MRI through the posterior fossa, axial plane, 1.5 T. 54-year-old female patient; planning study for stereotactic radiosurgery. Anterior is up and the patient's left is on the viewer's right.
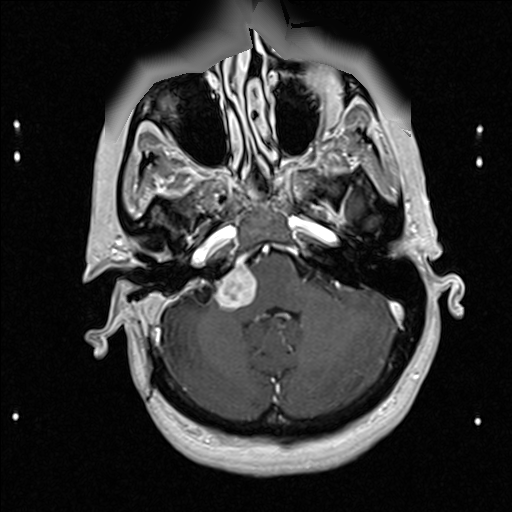
T1-weighted with contrast image, slice 32/120 from the bottom; slice spacing 1.5 mm.
FINDINGS:
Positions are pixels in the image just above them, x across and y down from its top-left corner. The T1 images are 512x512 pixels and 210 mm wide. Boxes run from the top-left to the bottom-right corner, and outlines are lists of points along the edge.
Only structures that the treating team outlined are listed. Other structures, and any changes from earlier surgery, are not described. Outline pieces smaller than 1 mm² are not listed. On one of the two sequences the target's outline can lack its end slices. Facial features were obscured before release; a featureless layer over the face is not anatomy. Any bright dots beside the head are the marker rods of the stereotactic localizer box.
On the patient's right side there is a vestibular schwannoma: outline (214 297), (223 278), (238 265), (245 265), (256 280), (255 296), (252 302), (247 305), (236 309), (220 307). Longest in-plane diameter 20 mm, perpendicular width 15 mm. The lesion enhances.
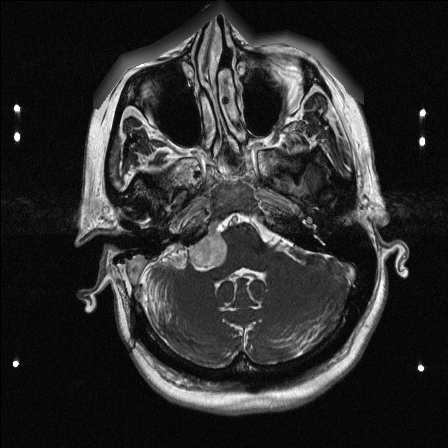
The matching high-resolution T2-weighted (CISS) slice (32 of 80).
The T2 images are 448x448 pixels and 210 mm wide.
Schwannoma, outline (227 245), (226 259), (223 264), (218 267), (208 270), (197 269), (189 259), (197 243), (211 231), (217 231). Longest in-plane diameter 20 mm, perpendicular width 15 mm. Its signal is lower than that of CSF on this sequence.
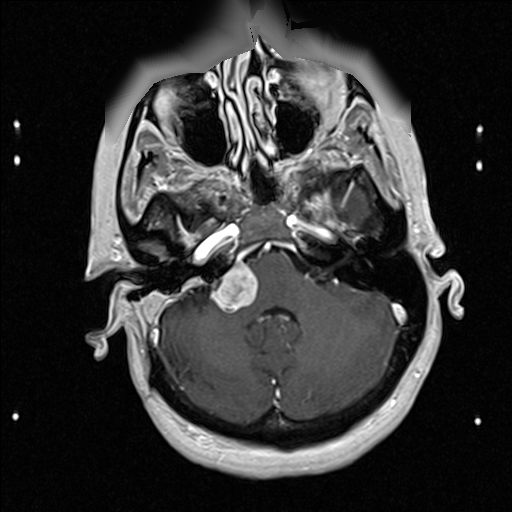
Next slice up, T1-weighted with contrast (33 of 120).
Schwannoma, outline (242 262), (250 268), (257 279), (258 288), (255 298), (248 306), (232 313), (225 311), (210 296), (212 291), (217 290), (221 285), (224 275), (239 262). Longest in-plane diameter 22 mm, perpendicular width 18 mm. It enhances and is brighter than brain.
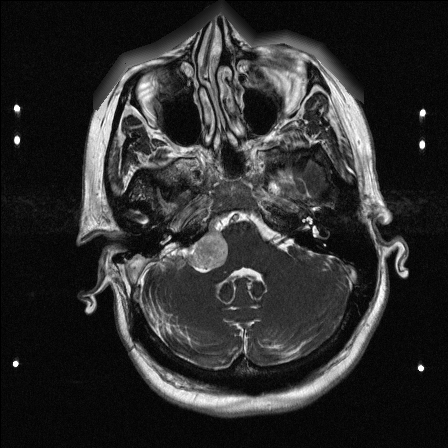
The matching high-resolution T2-weighted (CISS) slice (33 of 80).
Schwannoma, outline (227 243), (228 251), (224 264), (207 273), (197 271), (186 259), (189 254), (192 253), (195 249), (197 242), (211 228), (219 232). Longest in-plane diameter 22 mm, perpendicular width 18 mm.
IMPRESSION:
These levels pass through the lower part of the tumor, which is 22 mm tall in all.